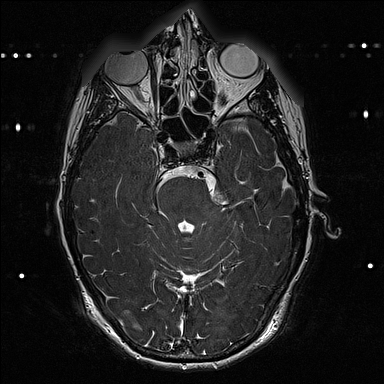
MRI through the posterior fossa, axial plane, 1.5 T. 64-year-old woman; planning study for stereotactic radiosurgery. Anterior is up and the patient's left is on the viewer's right.
High-resolution T2-weighted image, slice 23/40 from the bottom; slice spacing 1.5 mm.
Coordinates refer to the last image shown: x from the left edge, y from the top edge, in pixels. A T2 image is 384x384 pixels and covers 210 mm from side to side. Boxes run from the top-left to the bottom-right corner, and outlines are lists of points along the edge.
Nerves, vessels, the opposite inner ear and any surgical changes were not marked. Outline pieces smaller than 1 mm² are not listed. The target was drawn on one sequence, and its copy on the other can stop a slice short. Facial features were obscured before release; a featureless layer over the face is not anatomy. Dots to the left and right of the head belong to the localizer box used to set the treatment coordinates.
On the patient's left side there is a vestibular schwannoma: box left=212, top=191, right=226, bottom=204. On this slice it is 7.1 mm along its longest axis and 7 mm across. Its signal is lower than that of CSF on this sequence.
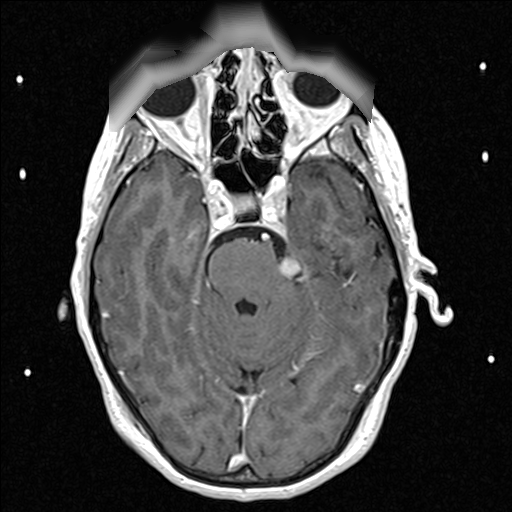
The matching contrast-enhanced T1-weighted slice (47 of 120).
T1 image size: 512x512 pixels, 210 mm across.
Schwannoma, box left=278, top=257, right=301, bottom=279. On this slice it is 9.5 mm along its longest axis and 9.3 mm across. It enhances strongly and fairly evenly.
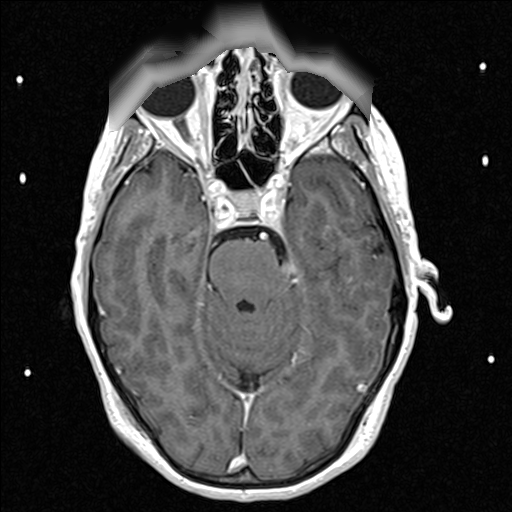
Contrast-enhanced T1-weighted, one slice higher (48/120).
Schwannoma, box left=288, top=264, right=295, bottom=272. On this slice it is 3.6 mm along its longest axis and 3.3 mm across. It enhances and is brighter than brain. This slice clips the upper edge of the tumor.
These levels pass through the upper part of a left vestibular schwannoma that spans 21 mm from bottom to top.